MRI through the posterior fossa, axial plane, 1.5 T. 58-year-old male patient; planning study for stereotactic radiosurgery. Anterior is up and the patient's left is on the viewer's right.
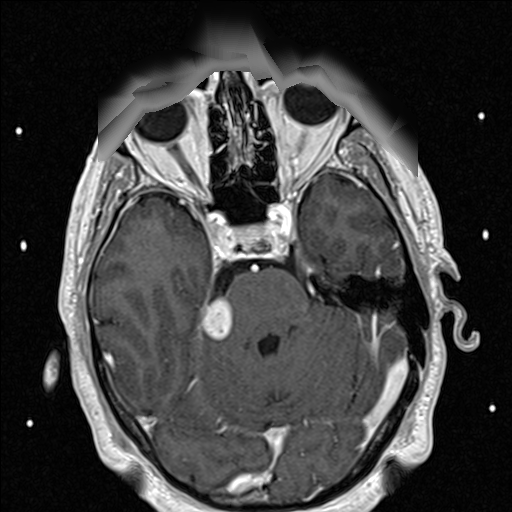
Contrast-enhanced T1-weighted 3D gradient-echo image, slice 51/120 from the bottom; slice spacing 1.5 mm.
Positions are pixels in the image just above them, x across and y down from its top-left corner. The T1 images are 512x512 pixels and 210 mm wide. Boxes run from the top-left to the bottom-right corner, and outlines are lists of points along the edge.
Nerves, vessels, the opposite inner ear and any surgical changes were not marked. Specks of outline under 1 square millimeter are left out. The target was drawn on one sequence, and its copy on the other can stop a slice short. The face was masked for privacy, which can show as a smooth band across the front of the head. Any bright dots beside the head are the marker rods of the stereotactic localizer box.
Vestibular schwannoma on the right, box {"x1": 202, "y1": 298, "x2": 232, "y2": 340}. On this slice it is 18 mm along its longest axis and 12 mm across. The lesion enhances fairly homogeneously.
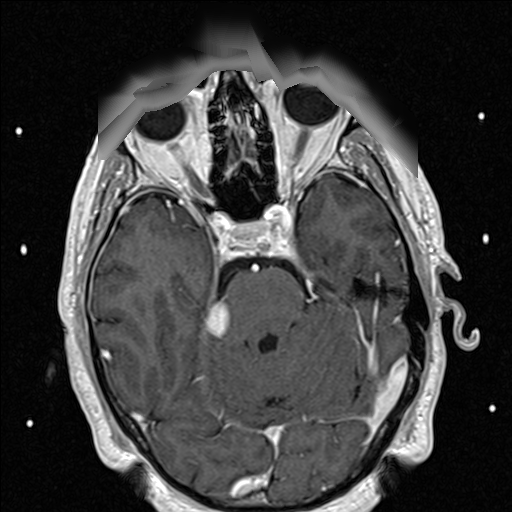
Slice 52 of 120, contrast-enhanced T1-weighted 3D gradient-echo.
Schwannoma, box {"x1": 205, "y1": 303, "x2": 230, "y2": 337}. On this slice it is 14 mm along its longest axis and 9.7 mm across.
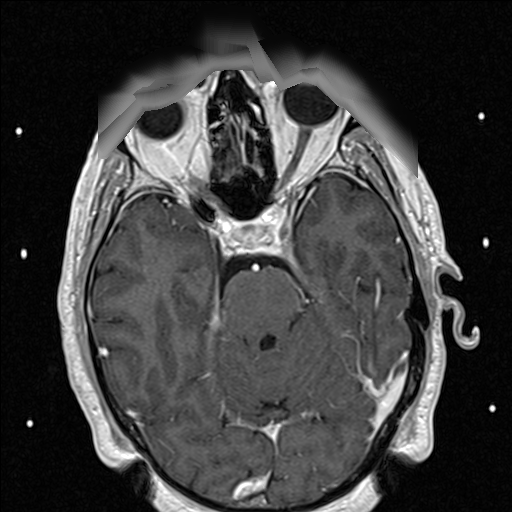
Slice 53 of 120, contrast-enhanced T1-weighted 3D gradient-echo.
Schwannoma, box {"x1": 209, "y1": 314, "x2": 222, "y2": 331}. On this slice it is 7.1 mm along its longest axis and 5.1 mm across. It enhances and is brighter than brain. The tumor's outline ends on this slice.
These levels pass through the upper part of the tumor, which is 24 mm tall in all.